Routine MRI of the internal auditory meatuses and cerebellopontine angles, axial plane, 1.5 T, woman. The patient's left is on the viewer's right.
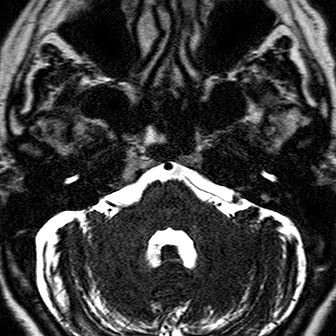
Slice 14 of 40, heavily T2-weighted (0.7 mm spacing, numbered from below).
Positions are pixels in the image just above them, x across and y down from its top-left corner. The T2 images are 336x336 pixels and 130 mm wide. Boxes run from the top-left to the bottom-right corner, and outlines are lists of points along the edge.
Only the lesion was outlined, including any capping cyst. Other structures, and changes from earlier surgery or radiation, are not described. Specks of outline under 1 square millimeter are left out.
Left vestibular schwannoma (acoustic neuroma): box x1=231, y1=194, x2=242, y2=206. On this slice it is 5 mm along its longest axis and 4.7 mm across.
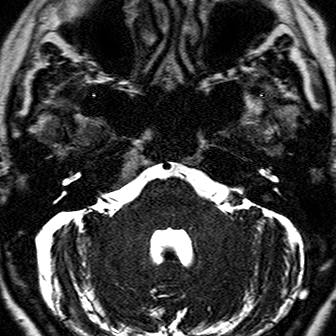
Slice 16 of 40.
Tumor: box x1=229, y1=192, x2=243, y2=207. On this slice it is 6.5 mm along its longest axis and 5.8 mm across.
These levels pass through the lower part of a left vestibular schwannoma (acoustic neuroma) that spans 9.1 mm from bottom to top.